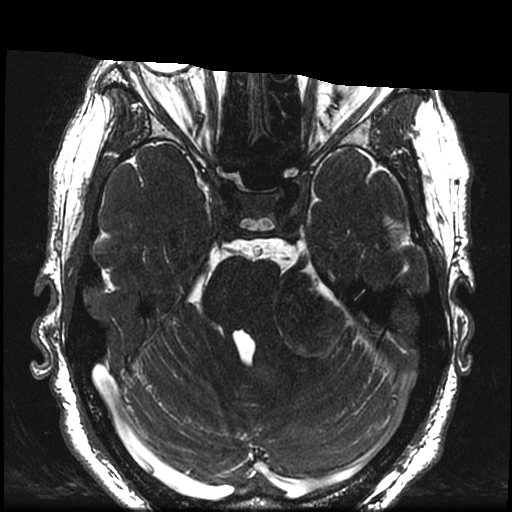
Routine MRI of the internal auditory meatuses and cerebellopontine angles, axial plane, 3 T, male patient. The patient's left is on the viewer's right.
FIESTA image, slice 55/72 from the bottom; slice spacing 0.5 mm.
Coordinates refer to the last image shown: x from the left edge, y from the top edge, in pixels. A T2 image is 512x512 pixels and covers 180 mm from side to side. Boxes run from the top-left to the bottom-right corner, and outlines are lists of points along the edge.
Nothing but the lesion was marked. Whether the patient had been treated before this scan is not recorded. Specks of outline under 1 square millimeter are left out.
There is a left-sided acoustic neuroma (vestibular schwannoma), outline (294 269), (282 278), (277 289), (276 328), (284 343), (297 354), (320 357), (329 352), (341 335), (346 315), (327 297), (314 292), (308 273). On this slice it is 32 mm along its longest axis and 25 mm across. It is darker than the cerebrospinal fluid.
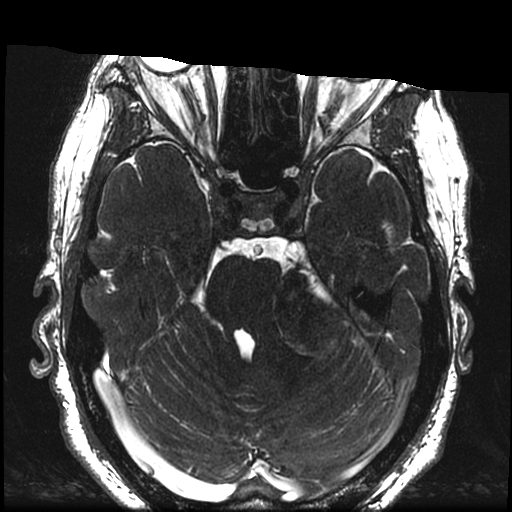
Slice 57 of 72, 1 mm higher.
Tumor: outline (292 269), (280 278), (274 296), (276 327), (284 340), (294 348), (310 353), (323 351), (335 343), (345 320), (344 312), (340 308), (329 306), (321 297), (313 294), (304 273), (299 269). On this slice it is 31 mm along its longest axis and 24 mm across. Compared with the bright fluid it appears gray.
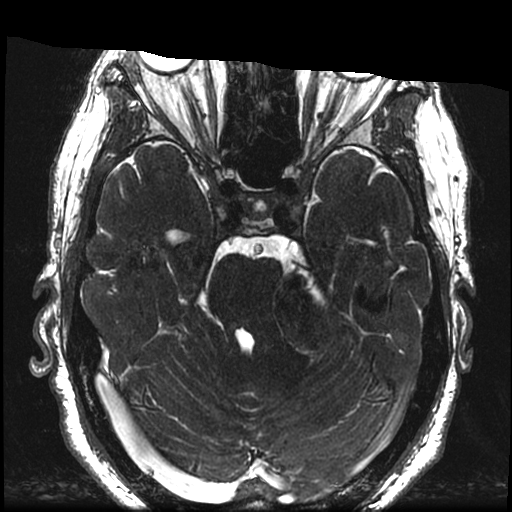
Slice 59 of 72, 1 mm higher.
Tumor: outline (288 272), (279 279), (275 288), (274 316), (279 331), (290 344), (304 351), (315 352), (327 348), (339 328), (337 314), (314 302), (313 294), (307 289), (305 276), (299 272). On this slice it is 30 mm along its longest axis and 21 mm across.
These levels pass through the upper part of the tumor, which is 28 mm tall in all.